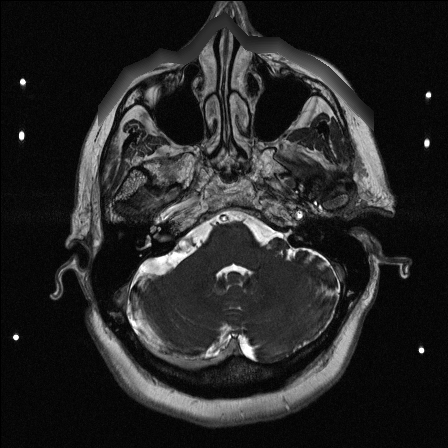
MRI through the posterior fossa, axial plane, 1.5 T. 58-year-old female patient; planning study for stereotactic radiosurgery. Anterior is up and the patient's left is on the viewer's right.
Slice 21 of 80, high-resolution T2-weighted (CISS) (1.5 mm spacing, numbered from below).
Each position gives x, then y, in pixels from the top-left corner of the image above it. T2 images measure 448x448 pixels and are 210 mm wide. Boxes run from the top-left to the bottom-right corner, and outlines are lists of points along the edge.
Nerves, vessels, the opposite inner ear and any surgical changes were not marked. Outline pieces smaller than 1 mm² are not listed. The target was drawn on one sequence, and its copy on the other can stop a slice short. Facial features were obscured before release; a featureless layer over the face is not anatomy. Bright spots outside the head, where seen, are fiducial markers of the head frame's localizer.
Vestibular schwannoma on the right, box (x1=178 y1=238 x2=192 y2=249). Longest in-plane diameter 7.4 mm, perpendicular width 5.2 mm.
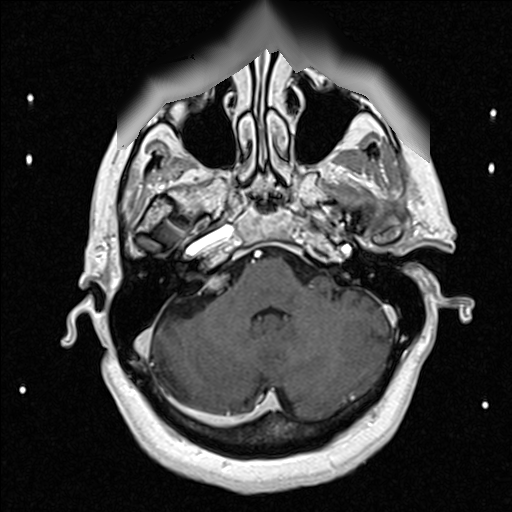
Post-gadolinium T1-weighted image at about the same level (slice 37 of 120).
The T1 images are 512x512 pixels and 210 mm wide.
The tumor on this image: box (x1=208 y1=276 x2=224 y2=289). Longest in-plane diameter 7.5 mm, perpendicular width 5.2 mm. It is bright after contrast. The tumor's outline begins on this slice and continues upward.
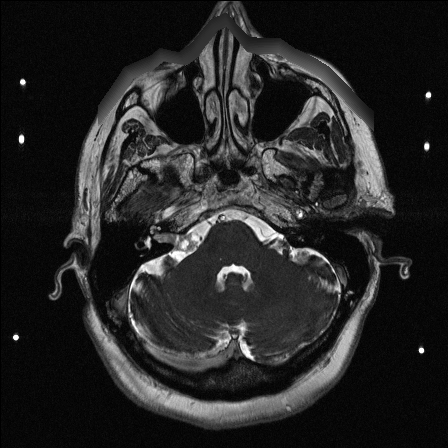
Next slice up, high-resolution T2-weighted (CISS) (22 of 80).
The tumor on this image: box (x1=162 y1=233 x2=199 y2=251). Longest in-plane diameter 18 mm, perpendicular width 8.9 mm.
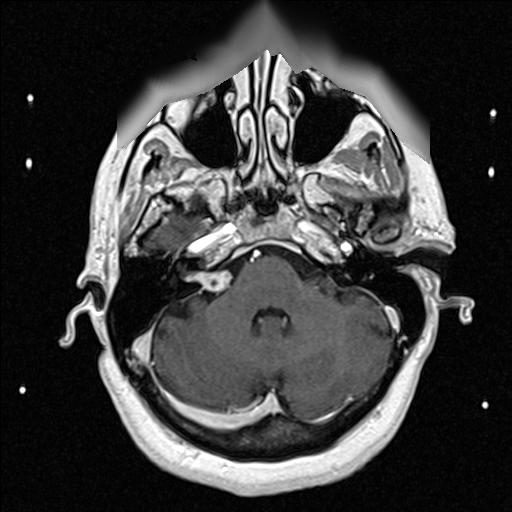
Post-gadolinium T1-weighted image at about the same level (slice 38 of 120).
The tumor on this image: box (x1=189 y1=270 x2=231 y2=291). Longest in-plane diameter 18 mm, perpendicular width 8.9 mm.
These levels pass through the lower part of the tumor, which is 9 mm tall in all.